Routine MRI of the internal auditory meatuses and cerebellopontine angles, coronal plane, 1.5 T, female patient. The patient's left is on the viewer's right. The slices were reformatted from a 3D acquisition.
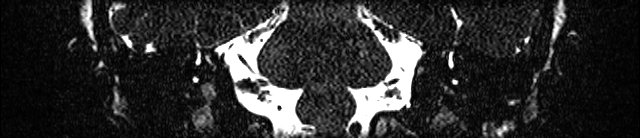
Slice 48 of 68, T2-weighted (0.4 mm spacing, numbered from anterior to posterior).
Findings:
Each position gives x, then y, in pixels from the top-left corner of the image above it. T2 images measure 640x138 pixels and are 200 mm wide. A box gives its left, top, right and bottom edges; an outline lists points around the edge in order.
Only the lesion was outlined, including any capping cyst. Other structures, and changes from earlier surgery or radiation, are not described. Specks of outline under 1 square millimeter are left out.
There is a left-sided acoustic neuroma (vestibular schwannoma), box x1=419, y1=50, x2=450, y2=63. It measures 10 x 4 mm on this slice (longest diameter and the width at right angles to it).
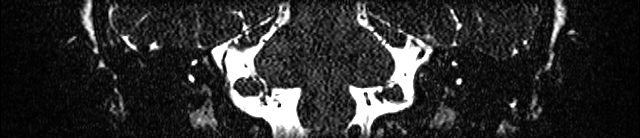
Slice 51 of 68, 1.2 mm further back.
The tumor on this image: box x1=434, y1=51, x2=448, y2=56. It measures 4.6 x 2 mm on this slice (longest diameter and the width at right angles to it).
IMPRESSION:
These levels pass through the back part of the tumor, which measures 13 mm from front to back in all.